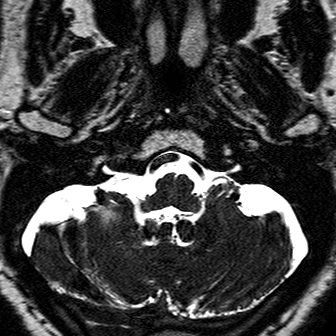
Routine MRI of the internal auditory meatuses and cerebellopontine angles, axial plane, 1.5 T, man. The patient's left is on the viewer's right.
T2-weighted 3D DRIVE, slice 10 of 50 (counted upward, 0.7 mm apart).
Findings:
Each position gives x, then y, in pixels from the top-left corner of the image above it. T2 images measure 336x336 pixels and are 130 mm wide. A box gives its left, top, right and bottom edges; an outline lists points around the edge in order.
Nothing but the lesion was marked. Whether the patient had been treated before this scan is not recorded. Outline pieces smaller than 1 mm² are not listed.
On the patient's right side there is a vestibular schwannoma: box [106, 177, 117, 187]. Longest in-plane diameter 5.2 mm, perpendicular width 2.9 mm. This is the lowest slice with a tumor outline.
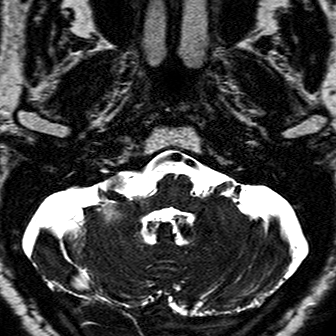
Slice 12 of 50.
Schwannoma, box [106, 176, 127, 191]. Longest in-plane diameter 8.2 mm, perpendicular width 6 mm. Its signal is lower than that of CSF on this sequence.
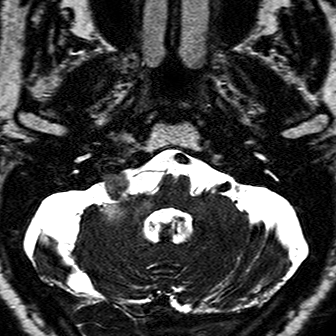
Slice 14 of 50.
Schwannoma, box [103, 172, 131, 200]. Longest in-plane diameter 13 mm, perpendicular width 12 mm.
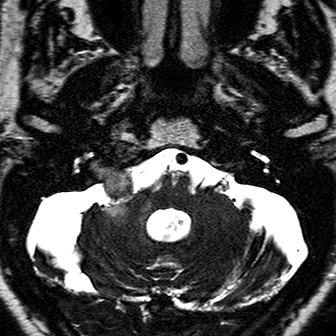
Slice 16 of 50.
Schwannoma, box [91, 158, 133, 200]. Longest in-plane diameter 20 mm, perpendicular width 12 mm. Compared with the bright fluid it appears gray.
IMPRESSION:
These levels pass through the lower part of a right vestibular schwannoma that spans 18 mm from bottom to top.